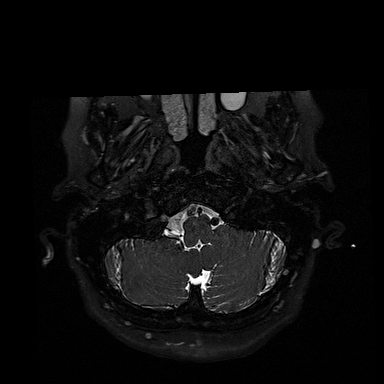
Routine MRI of the internal auditory meatuses and cerebellopontine angles, axial plane, 3 T, woman. The patient's left is on the viewer's right.
Heavily T2-weighted, slice 12 of 88 (counted upward, 0.5 mm apart).
FINDINGS:
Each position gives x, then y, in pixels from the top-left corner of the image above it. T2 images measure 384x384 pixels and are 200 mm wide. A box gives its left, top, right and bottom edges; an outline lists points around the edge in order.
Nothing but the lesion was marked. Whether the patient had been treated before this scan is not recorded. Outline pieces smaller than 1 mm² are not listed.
Right vestibular schwannoma (acoustic neuroma): box {"left": 160, "top": 238, "right": 177, "bottom": 251}. Longest in-plane diameter 9.7 mm, perpendicular width 7.2 mm. Its signal is lower than that of CSF on this sequence.
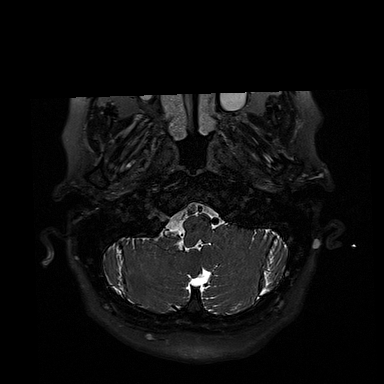
Slice 14 of 88.
Tumor: box {"left": 155, "top": 231, "right": 180, "bottom": 250}. Longest in-plane diameter 14 mm, perpendicular width 10 mm.
IMPRESSION:
These levels pass through the lower part of the tumor, which is 34 mm tall in all.